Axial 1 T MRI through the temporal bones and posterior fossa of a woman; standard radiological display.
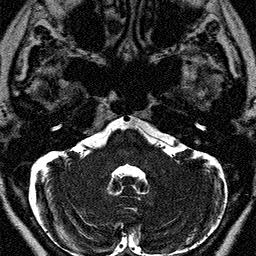
Slice 7 of 30, T2-weighted (0.7 mm spacing, numbered from below).
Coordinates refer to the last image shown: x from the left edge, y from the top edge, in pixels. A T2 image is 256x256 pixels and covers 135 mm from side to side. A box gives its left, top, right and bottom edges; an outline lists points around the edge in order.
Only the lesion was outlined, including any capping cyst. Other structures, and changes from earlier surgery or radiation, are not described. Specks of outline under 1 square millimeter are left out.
There is a left-sided vestibular schwannoma, box left=174, top=140, right=180, bottom=147. It measures 4 x 4 mm on this slice (longest diameter and the width at right angles to it).
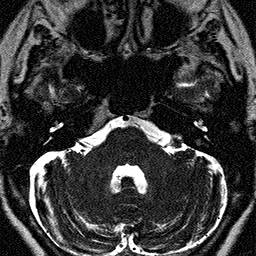
Slice 9 of 30, 1.4 mm higher.
Tumor: box left=173, top=138, right=181, bottom=148. It measures 6.3 x 5.2 mm on this slice (longest diameter and the width at right angles to it).
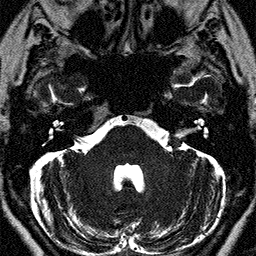
Slice 11 of 30, 1.4 mm higher.
Tumor: outline [171, 136], [168, 140], [169, 147], [172, 149], [176, 149], [176, 148], [181, 146], [181, 140], [178, 137]. It measures 7.5 x 7.1 mm on this slice (longest diameter and the width at right angles to it). Compared with the bright fluid it appears gray.
These levels pass through the lower part of a left vestibular schwannoma that spans 9.1 mm from bottom to top.